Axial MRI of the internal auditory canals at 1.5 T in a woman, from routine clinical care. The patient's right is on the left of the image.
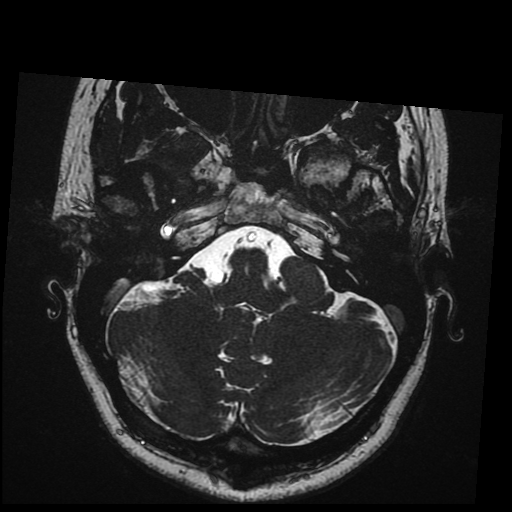
FIESTA, slice 26 of 68 (counted upward, 0.5 mm apart).
Findings:
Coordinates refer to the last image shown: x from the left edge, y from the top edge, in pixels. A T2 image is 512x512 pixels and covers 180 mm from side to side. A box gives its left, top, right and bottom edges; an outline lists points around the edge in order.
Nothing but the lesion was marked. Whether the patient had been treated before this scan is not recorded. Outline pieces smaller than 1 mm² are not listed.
There is a left-sided vestibular schwannoma, box (x1=279 y1=256 x2=324 y2=304). It measures 19 x 14 mm on this slice (longest diameter and the width at right angles to it). It is darker than the cerebrospinal fluid.
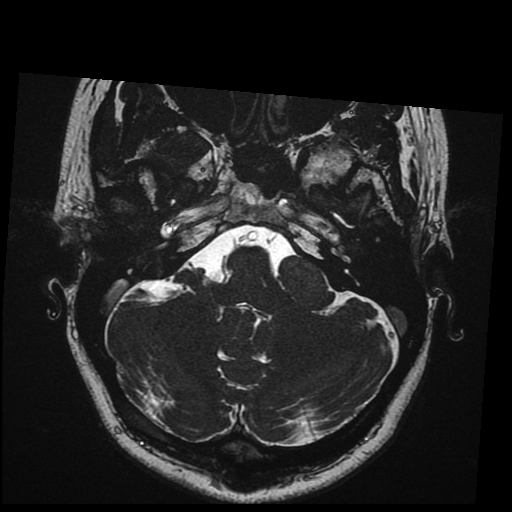
Slice 28 of 68.
The tumor on this image: box (x1=279 y1=256 x2=330 y2=310). It measures 22 x 14 mm on this slice (longest diameter and the width at right angles to it). Compared with the bright fluid it appears gray.
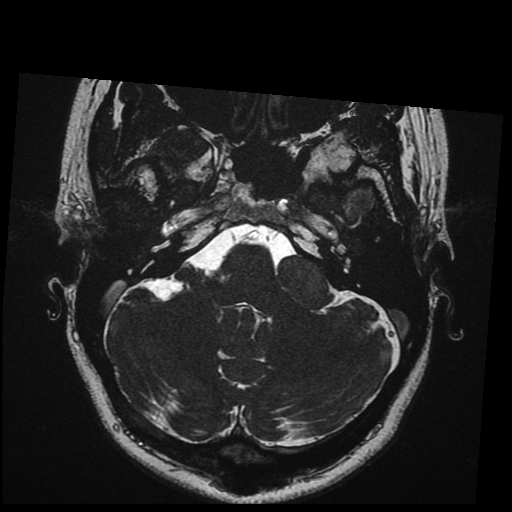
Slice 30 of 68.
The tumor on this image: box (x1=277 y1=256 x2=329 y2=307). It measures 22 x 15 mm on this slice (longest diameter and the width at right angles to it).
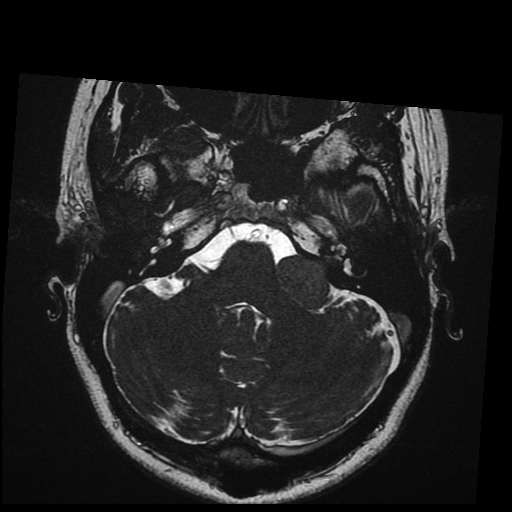
Slice 32 of 68.
The tumor on this image: box (x1=276 y1=256 x2=336 y2=308). It measures 22 x 21 mm on this slice (longest diameter and the width at right angles to it).
IMPRESSION:
These levels pass through the lower part of the tumor, which is 20 mm tall in all.